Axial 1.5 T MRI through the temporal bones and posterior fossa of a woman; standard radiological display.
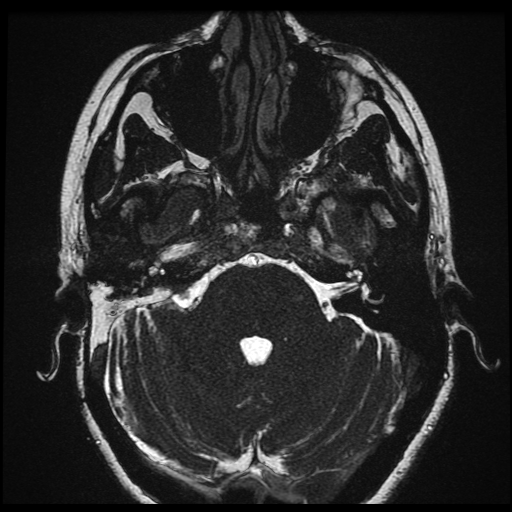
Slice 45 of 84, high-resolution T2-weighted (FIESTA) (0.5 mm spacing, numbered from below).
FINDINGS:
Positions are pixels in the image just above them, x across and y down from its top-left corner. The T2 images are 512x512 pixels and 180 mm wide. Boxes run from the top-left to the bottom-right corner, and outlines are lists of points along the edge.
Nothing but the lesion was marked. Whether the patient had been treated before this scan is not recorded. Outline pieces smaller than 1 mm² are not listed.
Right vestibular schwannoma (acoustic neuroma): outline (139, 293), (141, 295), (149, 294), (153, 291), (155, 286), (167, 286), (175, 294), (178, 294), (189, 289), (191, 284), (187, 282), (176, 285), (162, 276), (156, 276), (154, 279), (149, 279), (145, 283), (145, 286), (139, 290). On this slice it is 18 mm along its longest axis and 7.5 mm across. Compared with the bright fluid it appears gray.
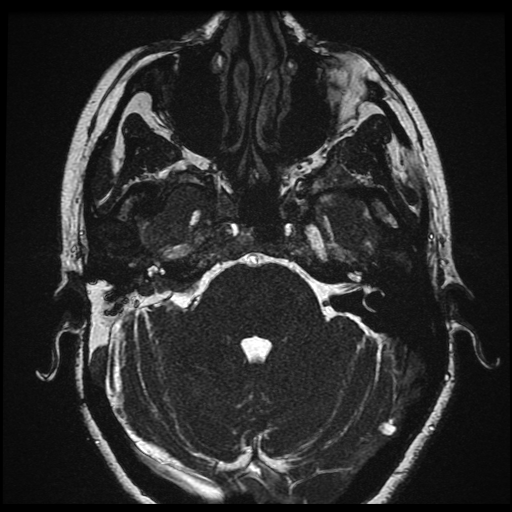
Slice 47 of 84, 1 mm higher.
Tumor: box [139, 277, 192, 295]. On this slice it is 19 mm along its longest axis and 6.4 mm across. Compared with the bright fluid it appears gray.
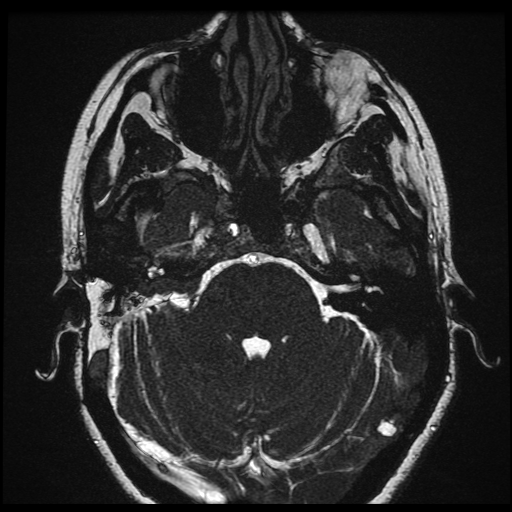
Slice 49 of 84, 1 mm higher.
Tumor: box [138, 277, 202, 295]. On this slice it is 23 mm along its longest axis and 7.6 mm across.
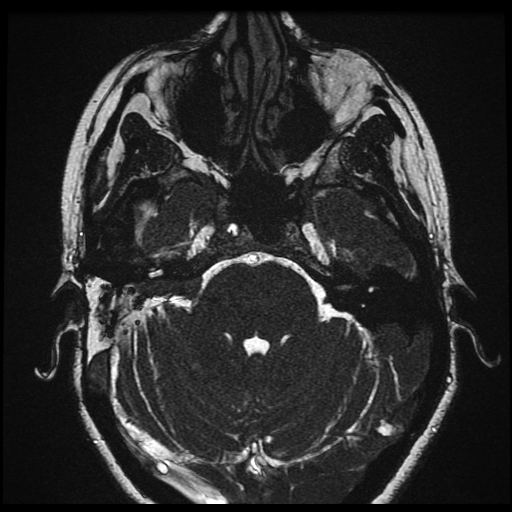
Slice 51 of 84, 1 mm higher.
Tumor: box [134, 277, 202, 298]. On this slice it is 24 mm along its longest axis and 8.1 mm across. Its signal is lower than that of CSF on this sequence.
Impression:
These levels pass through the middle part of the tumor, which is 20 mm tall in all.